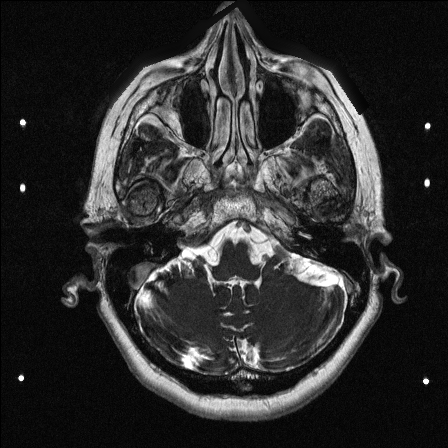
74-year-old female patient. Axial 1.5 T MRI through the skull base and posterior fossa, done to plan Gamma Knife treatment; right side of the patient on the left.
High-resolution T2-weighted (CISS) image, slice 36/80 from the bottom; slice spacing 1.5 mm.
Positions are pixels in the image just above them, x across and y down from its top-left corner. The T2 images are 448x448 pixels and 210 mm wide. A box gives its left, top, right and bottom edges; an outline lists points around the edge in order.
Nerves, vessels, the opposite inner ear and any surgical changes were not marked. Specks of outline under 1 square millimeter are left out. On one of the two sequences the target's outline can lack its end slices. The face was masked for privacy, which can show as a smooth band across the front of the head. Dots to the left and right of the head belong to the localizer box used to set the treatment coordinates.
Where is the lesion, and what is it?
Acoustic neuroma (vestibular schwannoma) on the left, outline (285, 260), (280, 260), (276, 255), (275, 251), (276, 247), (278, 244), (281, 245), (283, 248), (289, 254), (288, 258). Longest in-plane diameter 8.2 mm, perpendicular width 5.7 mm. Its signal is lower than that of CSF on this sequence.
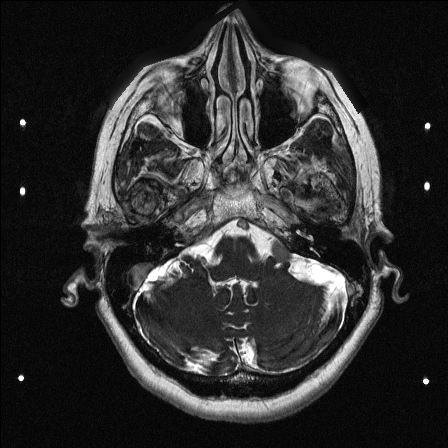
Slice 37 of 80, high-resolution T2-weighted (CISS).
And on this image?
Schwannoma, outline (287, 263), (278, 261), (272, 253), (272, 246), (275, 241), (278, 240), (281, 242), (284, 247), (292, 254), (291, 259). Longest in-plane diameter 11 mm, perpendicular width 8 mm.
These levels pass through the lower part of a left acoustic neuroma (vestibular schwannoma) that spans 14 mm from bottom to top.